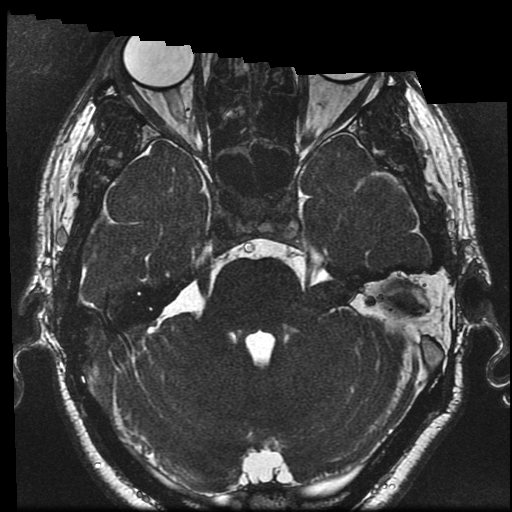
Axial MRI of the internal auditory canals at 1.5 T in a male patient, from routine clinical care. The patient's right is on the left of the image.
High-resolution T2-weighted (FIESTA), slice 40 of 64 (counted upward, 0.5 mm apart).
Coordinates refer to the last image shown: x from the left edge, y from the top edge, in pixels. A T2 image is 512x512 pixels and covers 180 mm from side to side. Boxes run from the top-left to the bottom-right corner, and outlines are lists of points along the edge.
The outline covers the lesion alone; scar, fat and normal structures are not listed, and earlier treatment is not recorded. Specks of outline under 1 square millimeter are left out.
There is a left-sided vestibular schwannoma (acoustic neuroma), outline [363,284], [355,279], [350,279], [345,283], [338,280], [322,282], [317,286], [310,287], [304,292], [304,307], [315,315], [328,313], [336,306], [346,304], [354,299], [363,288]. It measures 22 x 11 mm on this slice (longest diameter and the width at right angles to it). Compared with the bright fluid it appears gray.
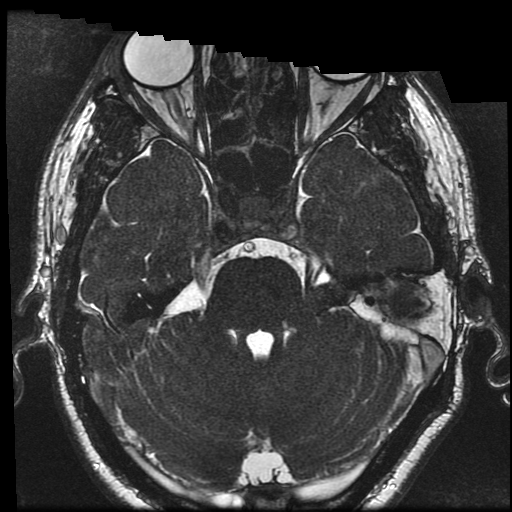
Slice 42 of 64.
Schwannoma, outline [351,291], [335,280], [330,280], [328,283], [319,285], [316,288], [310,288], [307,291], [306,299], [309,301], [312,310], [315,313], [320,313], [333,305], [346,305], [351,297]. It measures 16 x 11 mm on this slice (longest diameter and the width at right angles to it).
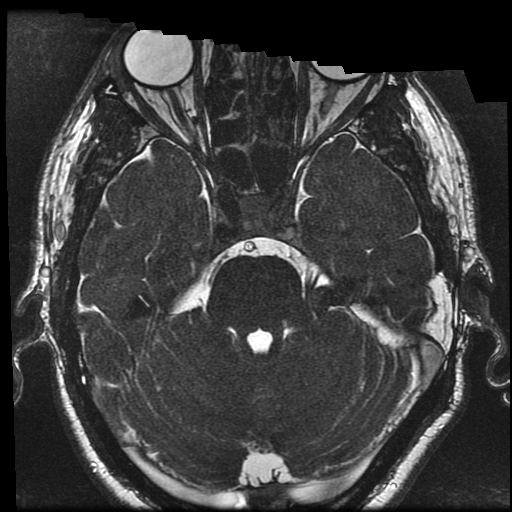
Slice 44 of 64.
Schwannoma, outline [355,296], [341,284], [319,287], [313,293], [311,300], [311,308], [317,315], [322,315], [329,309], [331,305], [352,304], [355,301]. It measures 16 x 9.8 mm on this slice (longest diameter and the width at right angles to it).
These levels pass through the upper part of a left vestibular schwannoma (acoustic neuroma) that spans 16 mm from bottom to top.